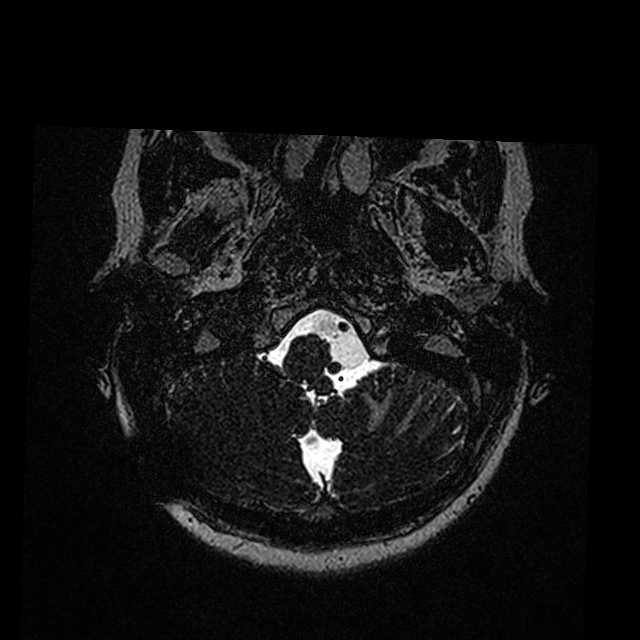
Routine MRI of the internal auditory meatuses and cerebellopontine angles, axial plane, 1.5 T, woman. The patient's left is on the viewer's right.
Slice 28 of 104, high-resolution T2-weighted (SPACE) (0.6 mm spacing, numbered from below).
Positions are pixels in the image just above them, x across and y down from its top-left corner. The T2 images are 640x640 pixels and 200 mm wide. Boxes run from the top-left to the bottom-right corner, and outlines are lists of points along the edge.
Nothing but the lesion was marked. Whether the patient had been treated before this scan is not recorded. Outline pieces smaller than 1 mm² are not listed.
On the patient's left side there is an acoustic neuroma (vestibular schwannoma): outline (338, 334), (330, 346), (330, 361), (348, 372), (353, 372), (363, 365), (364, 360), (368, 356), (367, 351), (361, 341), (355, 335), (351, 333). Longest in-plane diameter 13 mm, perpendicular width 12 mm.
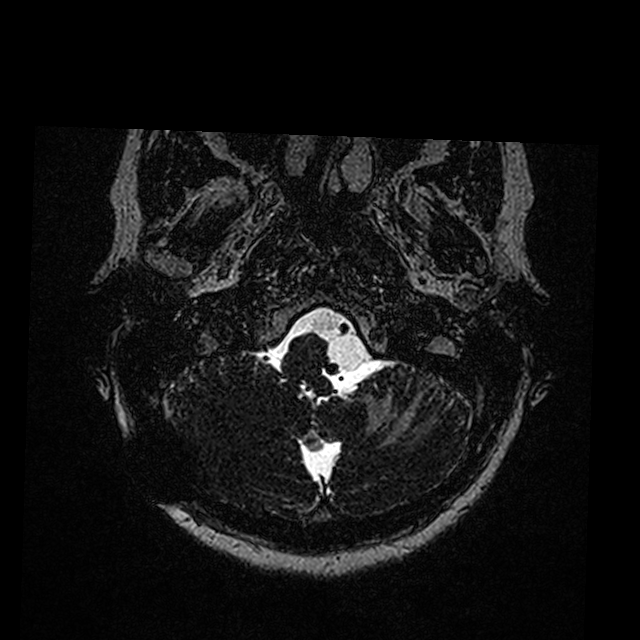
1.2 mm higher: slice 30/104.
The tumor on this image: outline (328, 343), (327, 358), (333, 363), (338, 372), (351, 372), (371, 360), (371, 356), (363, 342), (354, 335), (337, 335). Longest in-plane diameter 14 mm, perpendicular width 12 mm.
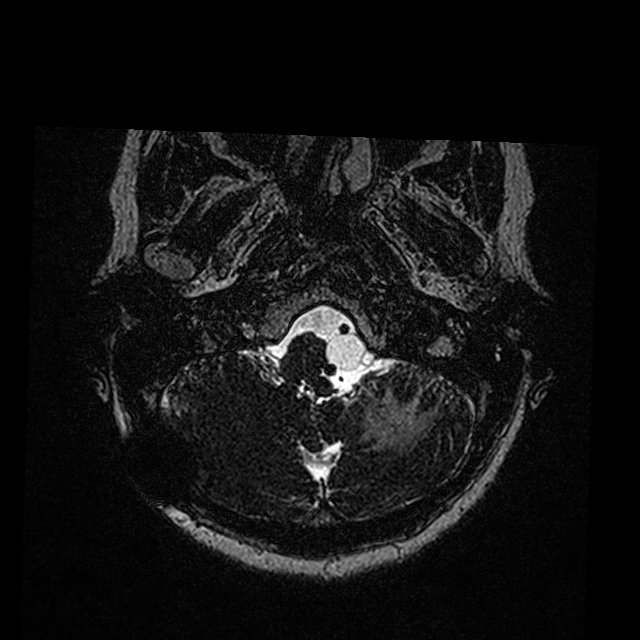
1.2 mm higher: slice 32/104.
The tumor on this image: outline (326, 344), (327, 362), (329, 365), (335, 367), (335, 372), (350, 374), (366, 365), (373, 365), (375, 363), (376, 356), (373, 352), (367, 351), (362, 343), (362, 339), (356, 335), (336, 335). Longest in-plane diameter 16 mm, perpendicular width 13 mm.
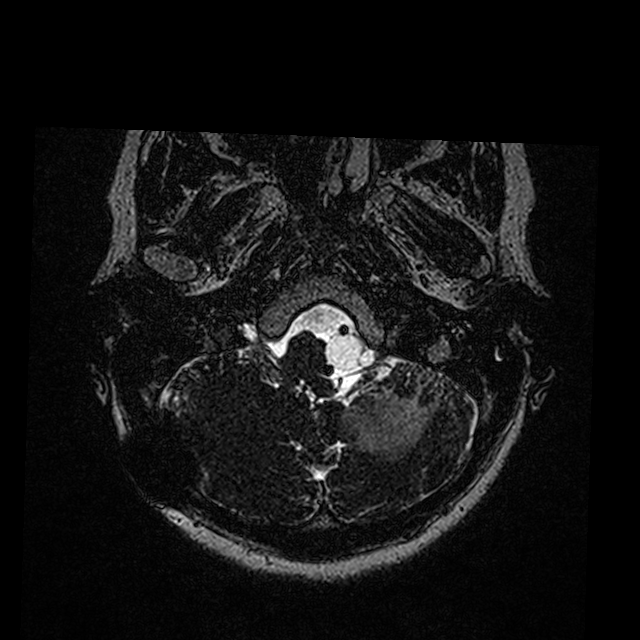
1.2 mm higher: slice 34/104.
The tumor on this image: outline (323, 351), (323, 361), (336, 373), (354, 373), (363, 368), (367, 368), (377, 360), (374, 349), (367, 348), (365, 344), (349, 334), (336, 335), (328, 342). Longest in-plane diameter 17 mm, perpendicular width 13 mm.
These levels pass through the lower part of the tumor, which is 44 mm tall in all.